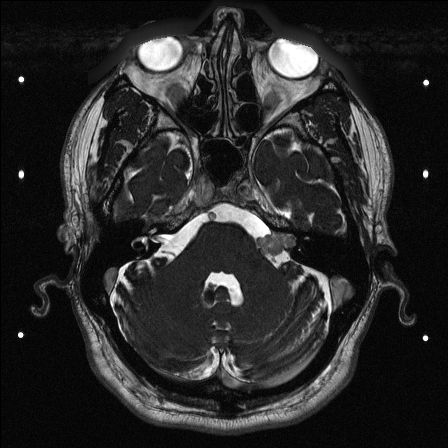
MRI through the posterior fossa, axial plane, 1.5 T. 52-year-old man; planning study for stereotactic radiosurgery. Anterior is up and the patient's left is on the viewer's right.
Heavily T2-weighted 3D CISS, slice 42 of 80 (counted upward, 1.5 mm apart).
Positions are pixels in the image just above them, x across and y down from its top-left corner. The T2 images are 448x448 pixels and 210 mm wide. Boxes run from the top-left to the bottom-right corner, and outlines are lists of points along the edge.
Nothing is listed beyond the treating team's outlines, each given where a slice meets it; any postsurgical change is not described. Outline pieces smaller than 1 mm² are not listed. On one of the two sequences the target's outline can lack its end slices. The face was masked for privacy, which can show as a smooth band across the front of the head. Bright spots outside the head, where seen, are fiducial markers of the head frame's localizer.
Vestibular schwannoma on the left, box [256, 234, 296, 256]. Longest in-plane diameter 19 mm, perpendicular width 10 mm. Its signal is lower than that of CSF on this sequence.
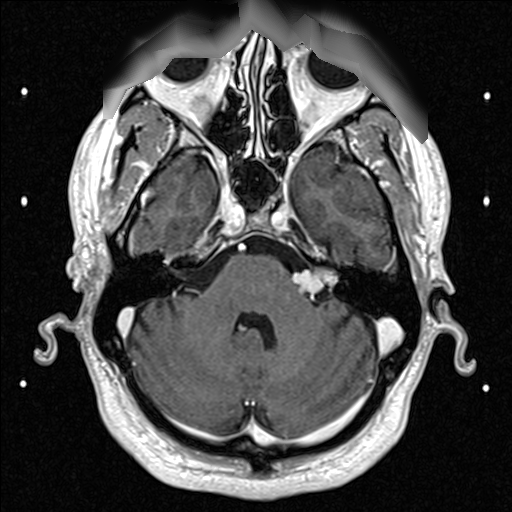
The matching T1-weighted with contrast slice (36 of 120).
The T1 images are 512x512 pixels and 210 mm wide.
The tumor on this image: box [292, 269, 338, 295]. Longest in-plane diameter 19 mm, perpendicular width 10 mm. It is bright after contrast.
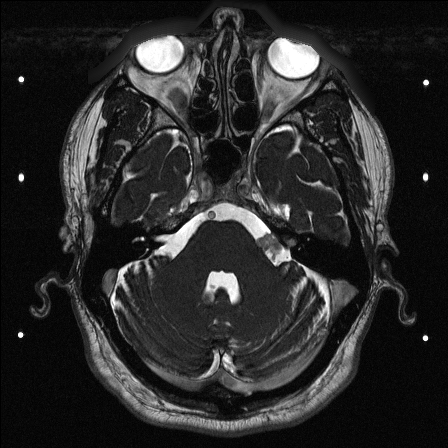
Slice 43 of 80, heavily T2-weighted 3D CISS.
The tumor on this image: box [257, 233, 285, 252]. Longest in-plane diameter 13 mm, perpendicular width 8.7 mm. It is darker than the cerebrospinal fluid.
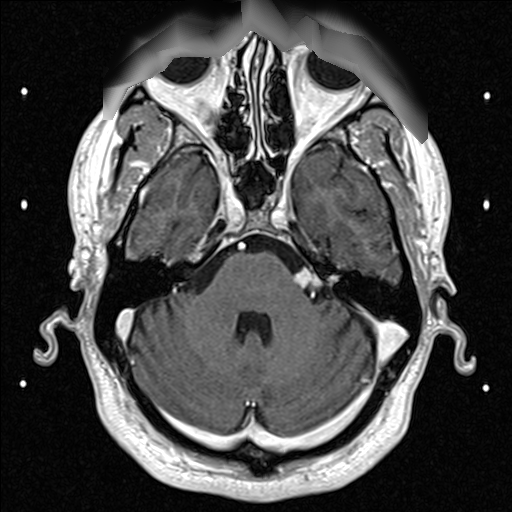
The matching T1-weighted with contrast slice (37 of 120).
The tumor on this image: 2 parts, box [293, 267, 322, 289]; box [327, 275, 338, 284]. It enhances and is brighter than brain.
The tumor is at its widest on T1 slice 36: 19 x 10 mm. Over all slices it is 14 mm tall, with a volume of 1.0 cm³.